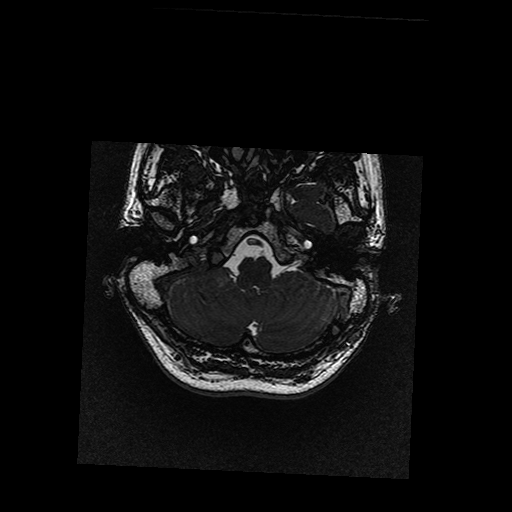
Routine clinical MRI of the inner ear region (axial, 1.5 T), male patient; right side of the patient on the left.
Slice 70 of 144, high-resolution T2-weighted (FIESTA) (0.4 mm spacing, numbered from below).
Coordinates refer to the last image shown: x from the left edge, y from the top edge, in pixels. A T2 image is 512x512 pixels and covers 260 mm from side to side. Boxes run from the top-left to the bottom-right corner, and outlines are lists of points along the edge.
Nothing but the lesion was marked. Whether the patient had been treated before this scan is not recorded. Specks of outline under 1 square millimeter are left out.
There is a right-sided acoustic neuroma (vestibular schwannoma), outline (211 272), (211 279), (213 281), (218 282), (218 283), (223 283), (229 279), (228 275), (226 274), (226 272), (224 270), (218 270), (218 271), (213 270). Longest in-plane diameter 9.7 mm, perpendicular width 7.2 mm. Its signal is lower than that of CSF on this sequence.
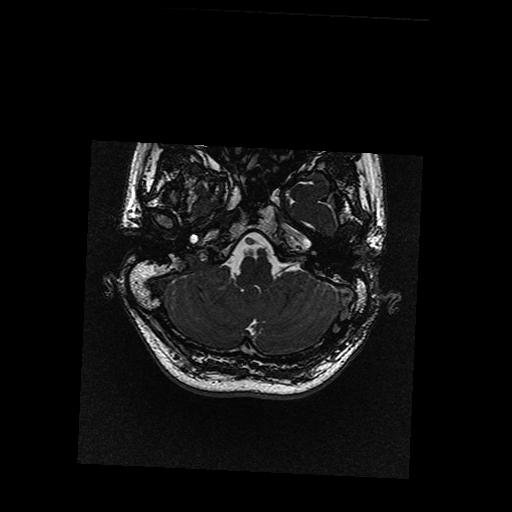
1.2 mm higher: slice 73/144.
Schwannoma, outline (206 268), (203 274), (203 280), (206 287), (210 289), (221 289), (222 287), (224 287), (224 285), (229 280), (230 272), (225 270), (223 267), (212 266). Longest in-plane diameter 14 mm, perpendicular width 13 mm. It is darker than the cerebrospinal fluid.
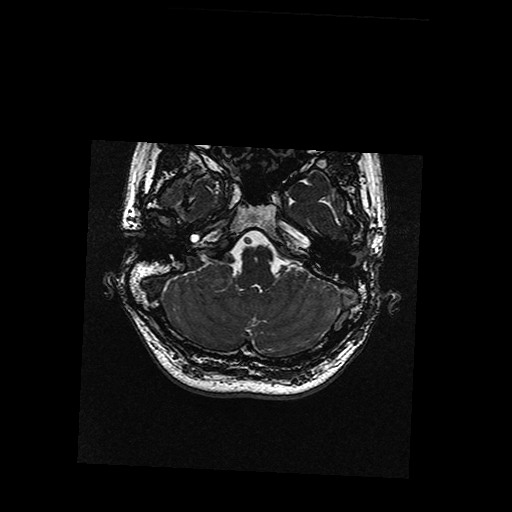
1.2 mm higher: slice 76/144.
Schwannoma, 2 parts, outline (201 269), (202 271), (201 276), (204 282), (206 282), (207 285), (210 286), (211 289), (213 290), (225 288), (227 286), (227 284), (229 284), (232 278), (231 267), (227 265), (223 265), (223 266), (209 265), (206 268); box {"x1": 224, "y1": 253, "x2": 235, "y2": 262}.
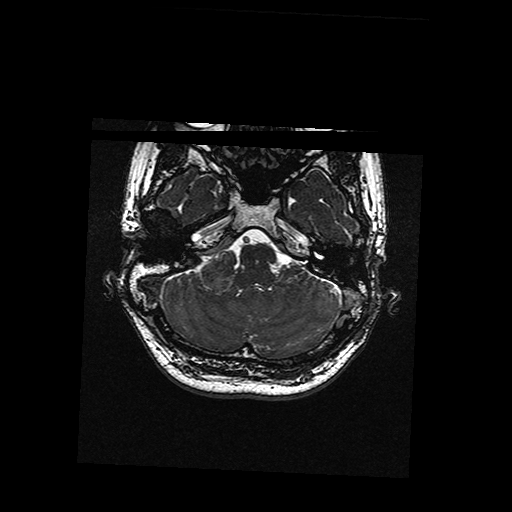
1.2 mm higher: slice 79/144.
Schwannoma, outline (232 250), (223 250), (220 252), (218 258), (214 258), (208 262), (202 269), (204 285), (208 290), (210 290), (210 292), (214 294), (221 295), (227 292), (229 286), (234 280), (235 275), (237 274), (235 271), (236 260). Longest in-plane diameter 24 mm, perpendicular width 17 mm. It is darker than the cerebrospinal fluid.
These levels pass through the lower part of a right acoustic neuroma (vestibular schwannoma) that spans 24 mm from bottom to top.